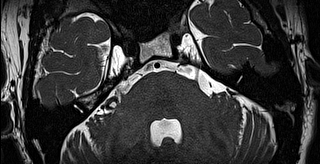
Routine clinical MRI of the inner ear region (axial, 3 T), male patient; right side of the patient on the left.
Slice 54 of 80, heavily T2-weighted (0.5 mm spacing, numbered from below).
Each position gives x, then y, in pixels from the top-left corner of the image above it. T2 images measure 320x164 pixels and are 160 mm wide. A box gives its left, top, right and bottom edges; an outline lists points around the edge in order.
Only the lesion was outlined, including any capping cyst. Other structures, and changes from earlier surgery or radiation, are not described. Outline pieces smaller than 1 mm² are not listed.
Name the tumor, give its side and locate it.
On the patient's right side there is a vestibular schwannoma (acoustic neuroma): box {"x1": 104, "y1": 97, "x2": 119, "y2": 110}. On this slice it is 8.1 mm along its longest axis and 6.9 mm across.
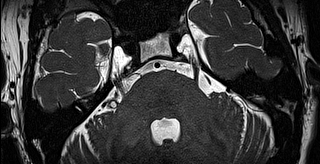
Slice 56 of 80.
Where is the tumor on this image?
The tumor on this image: box {"x1": 107, "y1": 98, "x2": 118, "y2": 108}. On this slice it is 6.4 mm along its longest axis and 5.7 mm across.
These levels pass through the upper part of a right vestibular schwannoma (acoustic neuroma) that spans 12 mm from bottom to top.